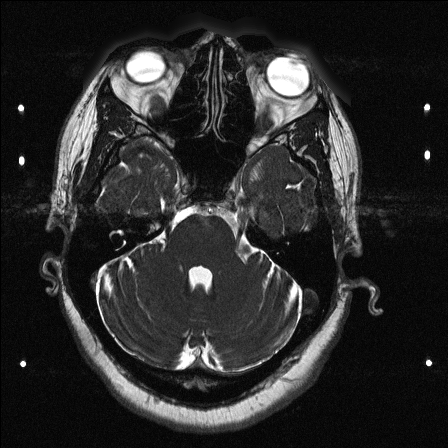
45-year-old female patient. Axial 1.5 T MRI through the skull base and posterior fossa, done to plan Gamma Knife treatment; right side of the patient on the left.
Slice 21 of 80, high-resolution T2-weighted (CISS) (1.5 mm spacing, numbered from below).
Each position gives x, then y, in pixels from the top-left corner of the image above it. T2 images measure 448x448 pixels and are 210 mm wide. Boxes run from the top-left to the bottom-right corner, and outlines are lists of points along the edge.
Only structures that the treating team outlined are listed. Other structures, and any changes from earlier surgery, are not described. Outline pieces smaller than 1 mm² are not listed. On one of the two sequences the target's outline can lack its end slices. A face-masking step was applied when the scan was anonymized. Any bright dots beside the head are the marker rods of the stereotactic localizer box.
Acoustic neuroma (vestibular schwannoma) on the left, box x1=240, y1=243, x2=251, y2=255. Longest in-plane diameter 6 mm, perpendicular width 4.9 mm.
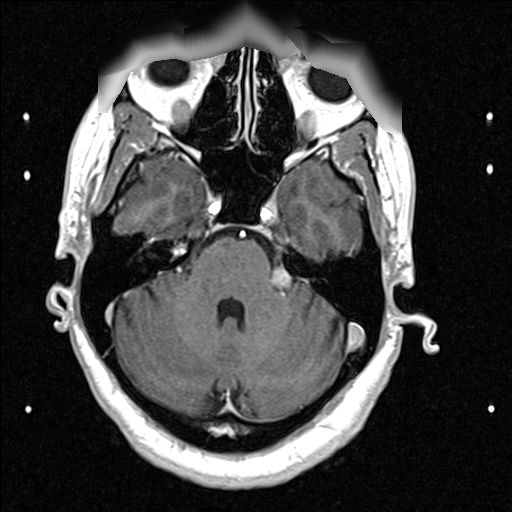
Nearly the same level, T1-weighted with contrast, slice 36/120.
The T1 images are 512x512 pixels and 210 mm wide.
The tumor on this image: box x1=272, y1=267, x2=291, y2=287. Longest in-plane diameter 8.7 mm, perpendicular width 7.1 mm. The lesion enhances fairly homogeneously.
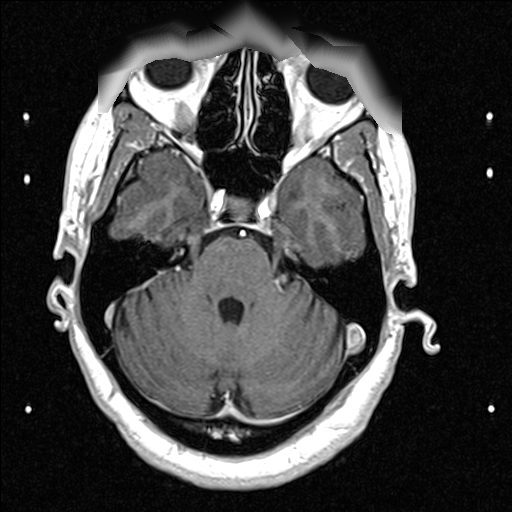
Next slice up, T1-weighted with contrast (37 of 120).
The tumor on this image: box x1=281, y1=275, x2=286, y2=282. Longest in-plane diameter 2.7 mm, perpendicular width 1.7 mm. It is bright after contrast. This is the highest slice with a tumor outline.
These levels pass through the upper part of the tumor, which is 14 mm tall in all.